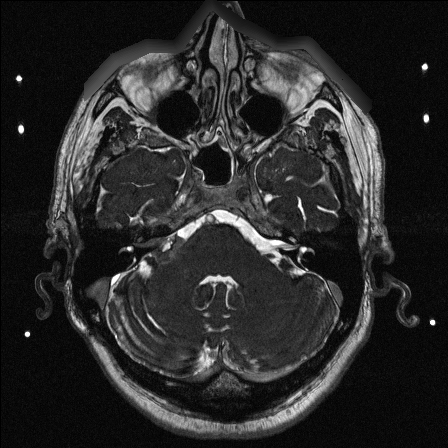
Axial MRI of the head at 1.5 T in a 74-year-old male patient, acquired for Gamma Knife radiosurgery planning. The patient's right is on the left of the image.
Heavily T2-weighted 3D CISS, slice 29 of 80 (counted upward, 1.5 mm apart).
FINDINGS:
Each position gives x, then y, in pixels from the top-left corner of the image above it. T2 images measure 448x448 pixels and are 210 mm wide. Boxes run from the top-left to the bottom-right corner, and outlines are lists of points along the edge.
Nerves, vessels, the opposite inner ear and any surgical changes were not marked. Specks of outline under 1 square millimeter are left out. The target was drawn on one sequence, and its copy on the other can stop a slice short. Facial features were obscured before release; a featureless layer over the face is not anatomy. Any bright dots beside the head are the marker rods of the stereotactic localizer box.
Vestibular schwannoma on the right, box [141, 236, 183, 263]. Longest in-plane diameter 20 mm, perpendicular width 12 mm.
Cochlea on the right, box [138, 237, 142, 242].
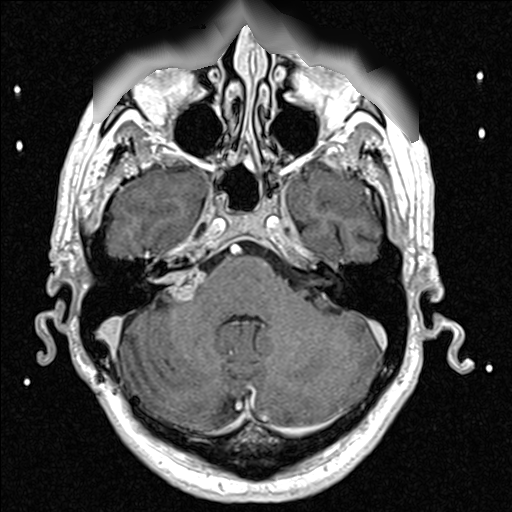
Nearly the same level, post-gadolinium T1-weighted, slice 35/120.
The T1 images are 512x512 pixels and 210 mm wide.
The tumor on this image: box [153, 269, 206, 302]. Longest in-plane diameter 22 mm, perpendicular width 13 mm. It enhances and is brighter than brain.
Cochlea on the right, box [151, 270, 159, 277].
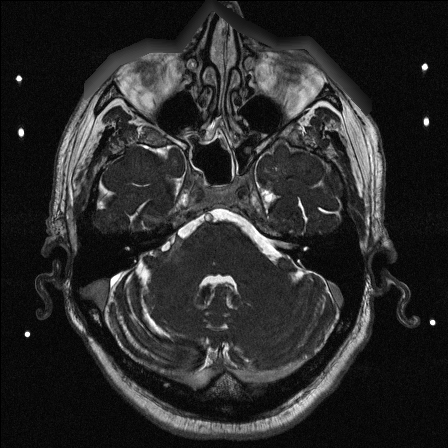
Next slice up, heavily T2-weighted 3D CISS (30 of 80).
The tumor on this image: box [155, 237, 183, 261]. Longest in-plane diameter 14 mm, perpendicular width 10 mm.
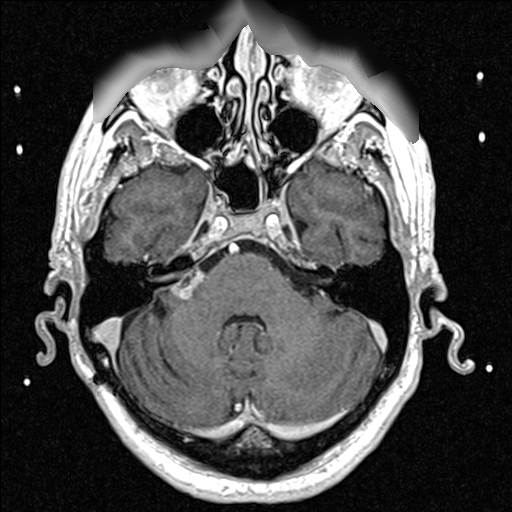
Nearly the same level, post-gadolinium T1-weighted, slice 36/120.
The tumor on this image: outline (203, 282), (199, 284), (194, 289), (190, 298), (185, 300), (173, 294), (171, 289), (171, 287), (182, 280), (181, 278), (172, 278), (163, 281), (158, 279), (162, 276), (169, 274), (188, 272), (194, 269), (200, 270), (204, 274). Longest in-plane diameter 19 mm, perpendicular width 12 mm. Enhancement is heterogeneous, with some poorly enhancing parts.
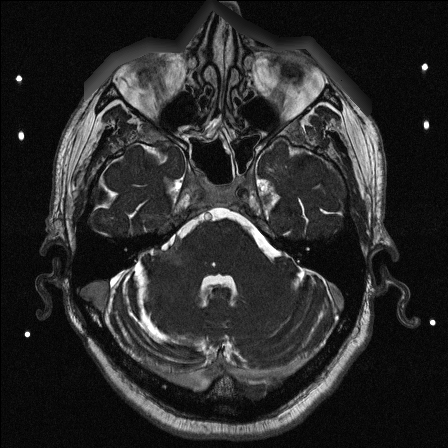
Next slice up, heavily T2-weighted 3D CISS (31 of 80).
The tumor on this image: box [157, 234, 182, 260]. Longest in-plane diameter 13 mm, perpendicular width 8.5 mm.
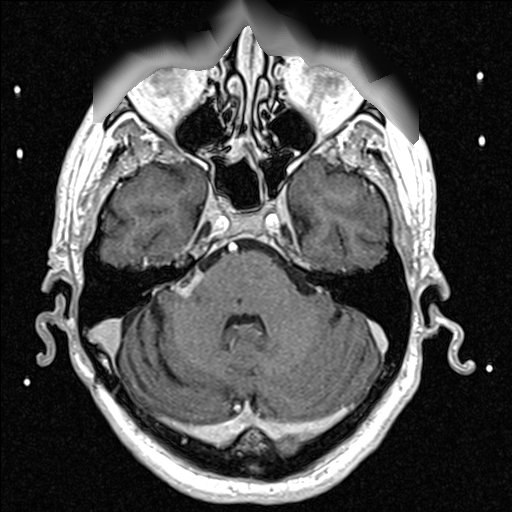
Nearly the same level, post-gadolinium T1-weighted, slice 37/120.
The tumor on this image: box [175, 268, 204, 299]. Longest in-plane diameter 14 mm, perpendicular width 8.9 mm.
Impression:
The tumor is at its widest on T1 slice 35: 22 x 13 mm. Over all slices it is 20 mm tall, with a volume of 1.8 cm³.
Over all slices, the tumor's outline comes within 1 mm of the cochlea's.